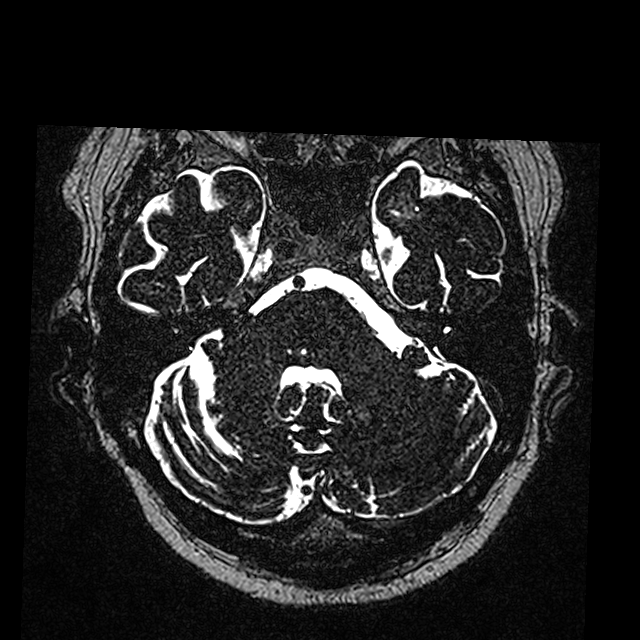
Axial MRI of the internal auditory canals at 1.5 T in a male patient, from routine clinical care. The patient's right is on the left of the image.
Heavily T2-weighted image, slice 41/72 from the bottom; slice spacing 0.6 mm.
FINDINGS:
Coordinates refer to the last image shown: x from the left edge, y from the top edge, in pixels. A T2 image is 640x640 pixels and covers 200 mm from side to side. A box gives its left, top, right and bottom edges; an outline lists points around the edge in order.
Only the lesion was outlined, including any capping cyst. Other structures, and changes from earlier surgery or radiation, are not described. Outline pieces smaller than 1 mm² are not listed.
There is a right-sided vestibular schwannoma, outline (x=253, y=315), (x=249, y=312), (x=246, y=312), (x=242, y=314), (x=237, y=324), (x=223, y=330), (x=224, y=342), (x=227, y=342), (x=232, y=336), (x=241, y=331), (x=245, y=327), (x=245, y=325), (x=253, y=319). It measures 12 x 4 mm on this slice (longest diameter and the width at right angles to it).
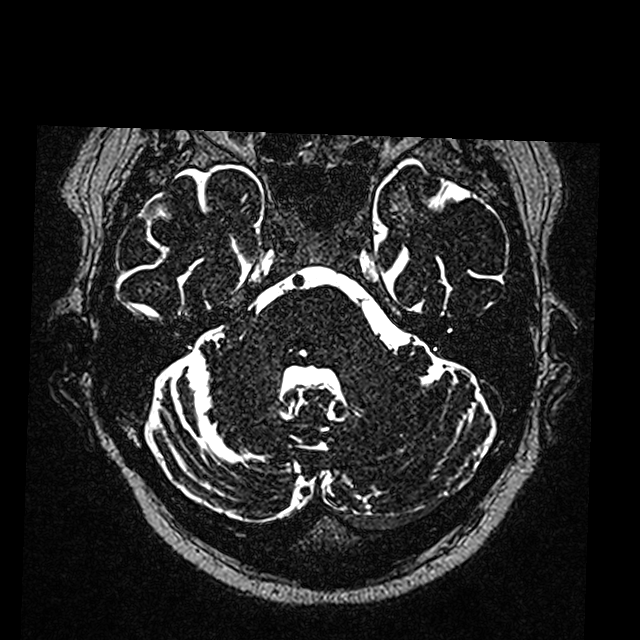
Slice 43 of 72, 1.2 mm higher.
The tumor on this image: outline (x=253, y=311), (x=245, y=314), (x=239, y=322), (x=234, y=324), (x=226, y=332), (x=226, y=335), (x=228, y=338), (x=239, y=338), (x=239, y=337), (x=241, y=337), (x=245, y=328), (x=247, y=326), (x=249, y=326), (x=249, y=324), (x=251, y=323), (x=251, y=321), (x=254, y=318), (x=254, y=312). It measures 11 x 4.4 mm on this slice (longest diameter and the width at right angles to it).
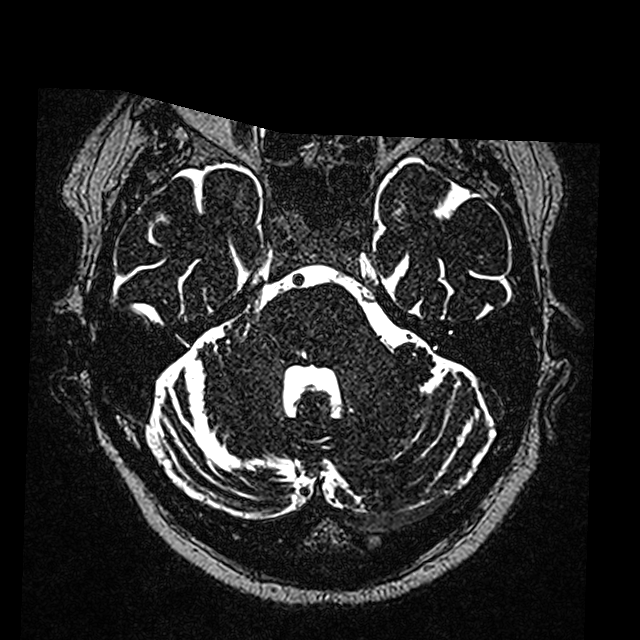
Slice 45 of 72, 1.2 mm higher.
The tumor on this image: box x1=232, y1=315, x2=245, y2=330. It measures 5.8 x 3.3 mm on this slice (longest diameter and the width at right angles to it). This is the highest slice with a tumor outline.
Impression:
These levels pass through the upper part of the tumor, which is 16 mm tall in all.